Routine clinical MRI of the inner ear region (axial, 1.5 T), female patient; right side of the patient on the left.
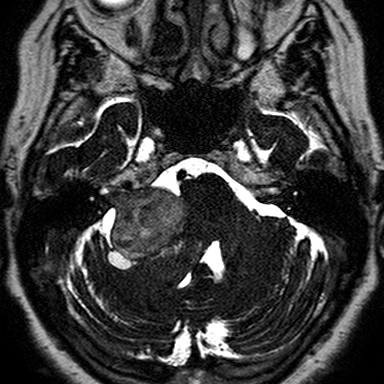
Slice 50 of 90, T2-weighted 3D DRIVE (0.6 mm spacing, numbered from below).
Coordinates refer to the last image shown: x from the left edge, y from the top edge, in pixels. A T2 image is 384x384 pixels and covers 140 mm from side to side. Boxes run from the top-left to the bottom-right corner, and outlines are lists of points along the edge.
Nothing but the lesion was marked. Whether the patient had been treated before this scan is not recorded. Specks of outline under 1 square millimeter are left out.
There is a right-sided vestibular schwannoma, box x1=103, y1=187, x2=191, y2=273. On this slice it is 36 mm along its longest axis and 30 mm across.
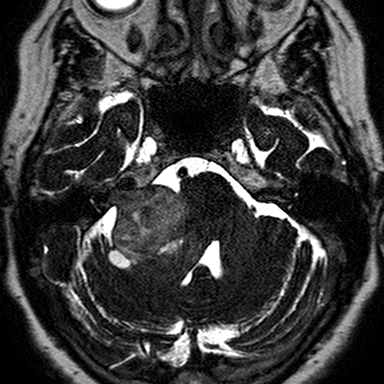
Slice 52 of 90, 1.2 mm higher.
Schwannoma, box x1=103, y1=185, x2=189, y2=269. On this slice it is 35 mm along its longest axis and 29 mm across.
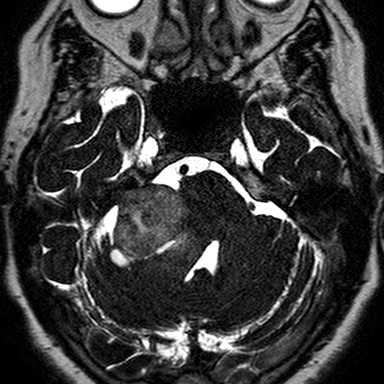
Slice 54 of 90, 1.2 mm higher.
Schwannoma, box x1=105, y1=184, x2=192, y2=268. On this slice it is 36 mm along its longest axis and 27 mm across.
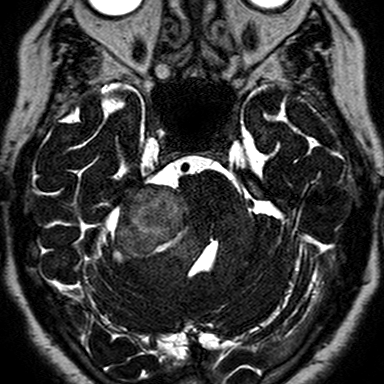
Slice 56 of 90, 1.2 mm higher.
Schwannoma, box x1=106, y1=184, x2=190, y2=263. On this slice it is 35 mm along its longest axis and 25 mm across. Compared with the bright fluid it appears gray.
These levels pass through the middle part of the tumor, which is 32 mm tall in all.